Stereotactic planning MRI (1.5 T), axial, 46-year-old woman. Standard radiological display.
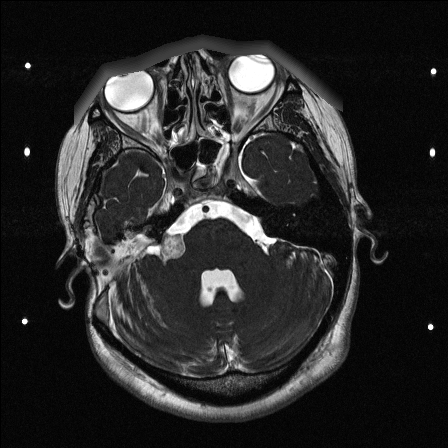
Slice 34 of 80, heavily T2-weighted 3D CISS (1.5 mm spacing, numbered from below).
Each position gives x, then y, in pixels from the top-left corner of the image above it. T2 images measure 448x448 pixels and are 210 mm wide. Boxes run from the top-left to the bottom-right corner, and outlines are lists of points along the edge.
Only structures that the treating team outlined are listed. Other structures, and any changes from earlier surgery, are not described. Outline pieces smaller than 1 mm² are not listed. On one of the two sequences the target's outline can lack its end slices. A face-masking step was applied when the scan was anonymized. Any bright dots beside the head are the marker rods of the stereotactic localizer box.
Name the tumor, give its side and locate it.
Right vestibular schwannoma (acoustic neuroma): outline [182, 256], [177, 259], [172, 260], [167, 259], [163, 255], [160, 245], [164, 234], [170, 235], [179, 234], [181, 235], [185, 245], [184, 253]. It measures 14 x 12 mm on this slice (longest diameter and the width at right angles to it).
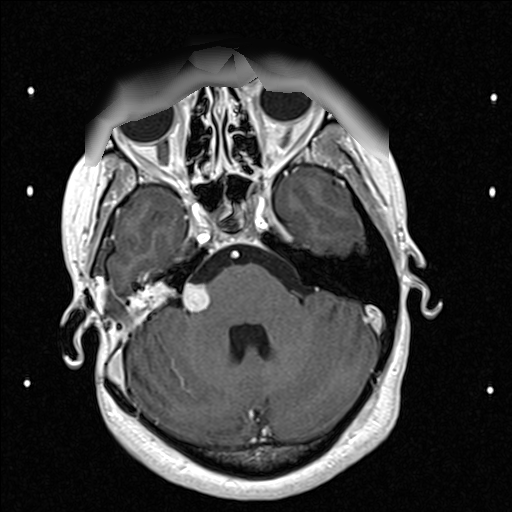
Nearly the same level, T1-weighted with contrast, slice 42/120.
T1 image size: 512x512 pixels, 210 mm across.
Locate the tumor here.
The tumor on this image: outline [186, 284], [191, 283], [205, 285], [210, 296], [209, 305], [207, 309], [200, 312], [193, 313], [184, 306], [182, 298]. It measures 13 x 12 mm on this slice (longest diameter and the width at right angles to it). It enhances strongly and fairly evenly.
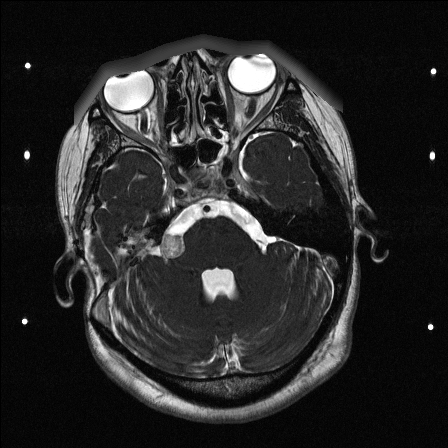
Heavily T2-weighted 3D CISS, one slice higher (35/80).
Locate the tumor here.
The tumor on this image: outline [184, 246], [183, 252], [181, 255], [178, 258], [173, 259], [166, 257], [163, 254], [162, 249], [163, 237], [167, 234], [180, 236]. It measures 12 x 11 mm on this slice (longest diameter and the width at right angles to it). Compared with the bright fluid it appears gray.
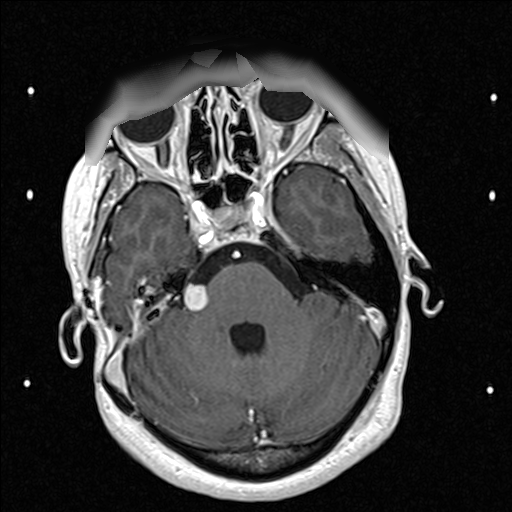
Nearly the same level, T1-weighted with contrast, slice 43/120.
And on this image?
The tumor on this image: outline [190, 283], [203, 285], [206, 288], [209, 297], [208, 304], [201, 310], [198, 311], [190, 310], [185, 304], [184, 300], [186, 288]. It measures 12 x 10 mm on this slice (longest diameter and the width at right angles to it). It enhances strongly and fairly evenly.
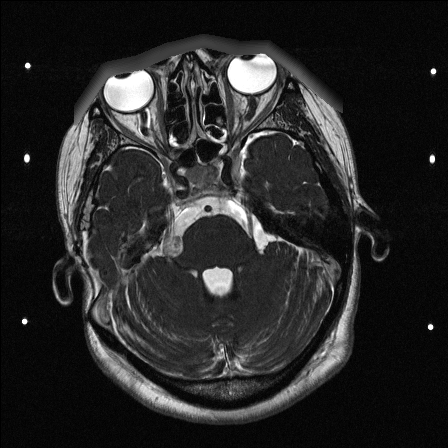
Heavily T2-weighted 3D CISS, one slice higher (36/80).
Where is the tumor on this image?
The tumor on this image: outline [179, 255], [173, 258], [168, 256], [164, 253], [163, 245], [166, 238], [172, 236], [181, 237], [182, 242], [182, 251]. It measures 10 x 9.9 mm on this slice (longest diameter and the width at right angles to it).
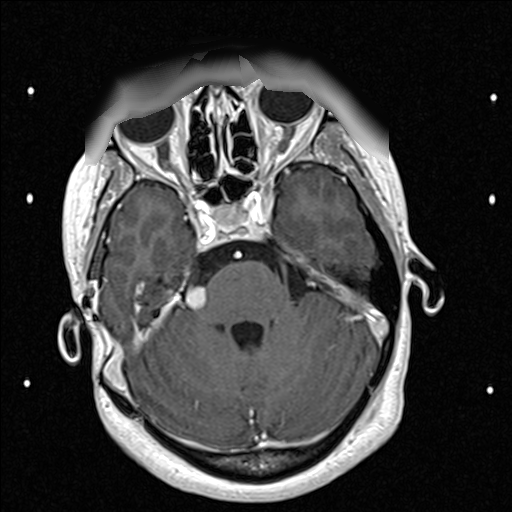
Nearly the same level, T1-weighted with contrast, slice 44/120.
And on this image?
The tumor on this image: outline [188, 290], [196, 287], [205, 288], [206, 290], [205, 304], [203, 307], [196, 310], [187, 305], [186, 303], [186, 296]. It measures 10 x 9.4 mm on this slice (longest diameter and the width at right angles to it). Enhancement is strong and mostly uniform.
These levels pass through the upper part of the tumor, which is 18 mm tall in all.